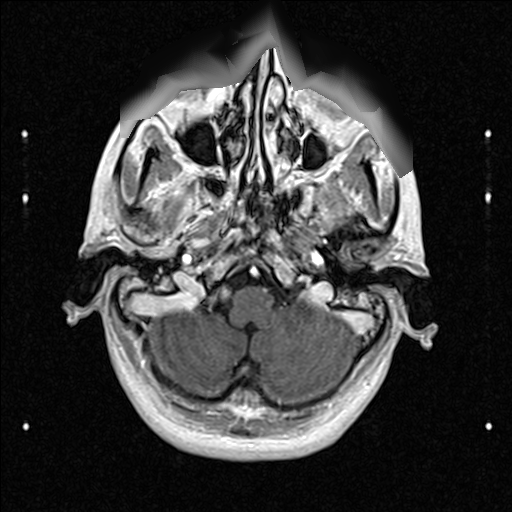
MRI through the posterior fossa, axial plane, 1.5 T. 48-year-old female patient; planning study for stereotactic radiosurgery. Anterior is up and the patient's left is on the viewer's right.
Slice 30 of 120, contrast-enhanced T1-weighted (1.5 mm spacing, numbered from below).
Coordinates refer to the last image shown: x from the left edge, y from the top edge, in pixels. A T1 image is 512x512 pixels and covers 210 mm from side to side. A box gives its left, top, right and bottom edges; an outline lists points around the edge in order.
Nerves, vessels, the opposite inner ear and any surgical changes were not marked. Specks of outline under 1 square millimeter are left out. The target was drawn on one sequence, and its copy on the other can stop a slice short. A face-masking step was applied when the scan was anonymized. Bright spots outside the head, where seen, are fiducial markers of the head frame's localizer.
There is a right-sided vestibular schwannoma, box {"left": 221, "top": 287, "right": 230, "bottom": 298}. On this slice it is 4.8 mm along its longest axis and 3.7 mm across. It is bright after contrast. This is the lowest slice with a tumor outline.
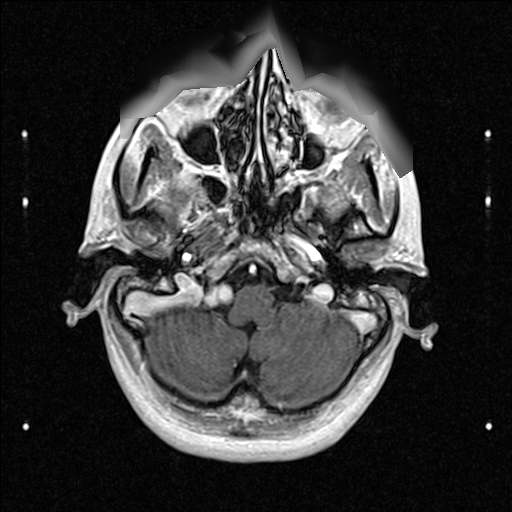
Slice 31 of 120, contrast-enhanced T1-weighted.
Schwannoma, box {"left": 203, "top": 284, "right": 233, "bottom": 307}. On this slice it is 12 mm along its longest axis and 8.3 mm across. The lesion enhances fairly homogeneously.
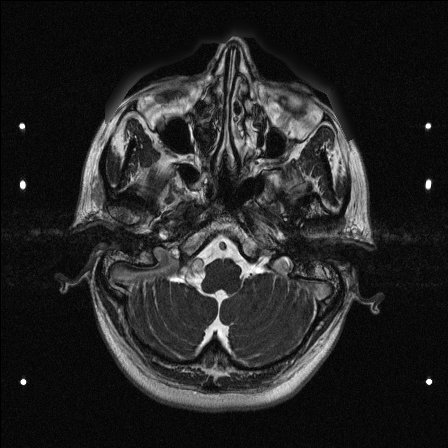
Nearly the same level, heavily T2-weighted 3D CISS, slice 23/80.
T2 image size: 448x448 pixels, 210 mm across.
Schwannoma, box {"left": 181, "top": 258, "right": 204, "bottom": 277}. On this slice it is 11 mm along its longest axis and 7.9 mm across. Its signal is lower than that of CSF on this sequence.
These levels pass through the lower part of the tumor, which is 32 mm tall in all.